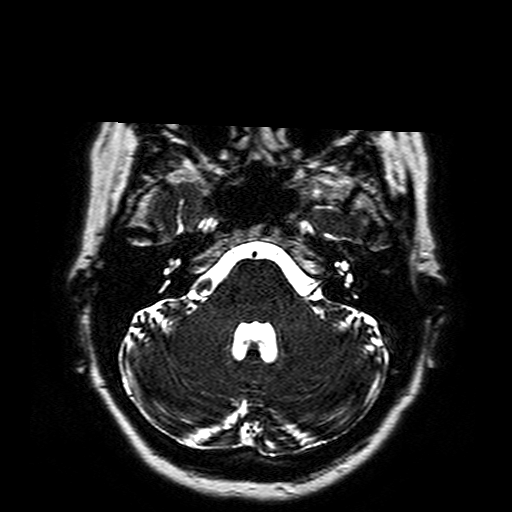
Axial MRI of the internal auditory canals at 1.5 T in a female patient, from routine clinical care. The patient's right is on the left of the image.
T2-weighted 3D DRIVE, slice 27 of 72 (counted upward, 0.6 mm apart).
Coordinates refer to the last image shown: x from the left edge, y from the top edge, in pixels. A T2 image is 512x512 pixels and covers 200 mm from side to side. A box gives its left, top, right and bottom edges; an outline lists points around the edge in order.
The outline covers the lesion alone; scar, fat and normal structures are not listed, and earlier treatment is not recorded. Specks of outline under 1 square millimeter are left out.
Right vestibular schwannoma (acoustic neuroma): box (x1=196 y1=279 x2=212 y2=292). On this slice it is 7.5 mm along its longest axis and 4.5 mm across.
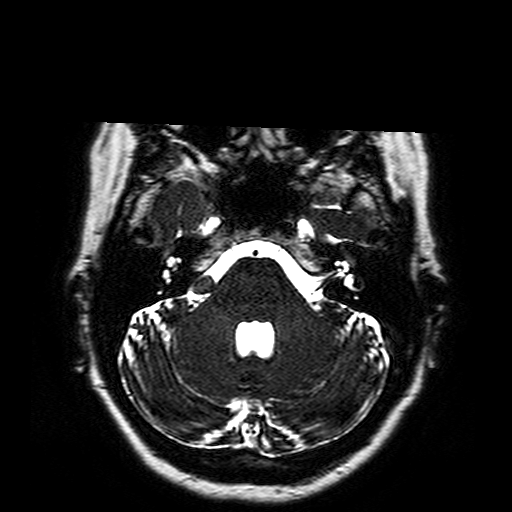
Slice 29 of 72, 1.2 mm higher.
Schwannoma, outline (213,277), (210,275), (206,275), (206,276), (196,280), (194,282), (193,292), (195,294), (208,294), (208,293), (212,292), (214,289), (214,286), (215,286), (215,282), (214,282). On this slice it is 9.7 mm along its longest axis and 7.4 mm across. Its signal is lower than that of CSF on this sequence.
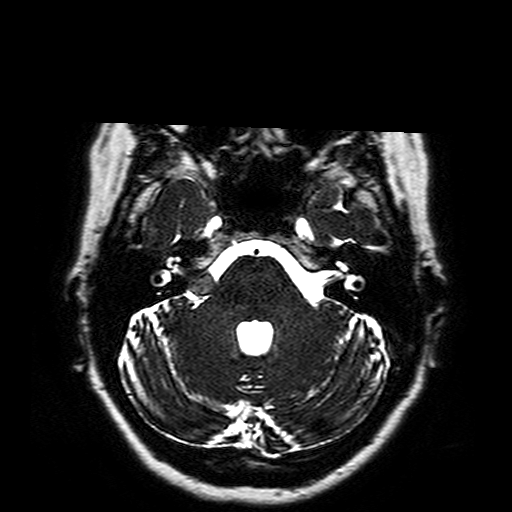
Slice 31 of 72, 1.2 mm higher.
Schwannoma, outline (210,273), (205,273), (203,275), (196,277), (189,277), (187,282), (187,289), (189,289), (192,294), (199,297), (205,297), (213,293), (213,291), (216,288), (216,283), (213,276). On this slice it is 12 mm along its longest axis and 10 mm across.
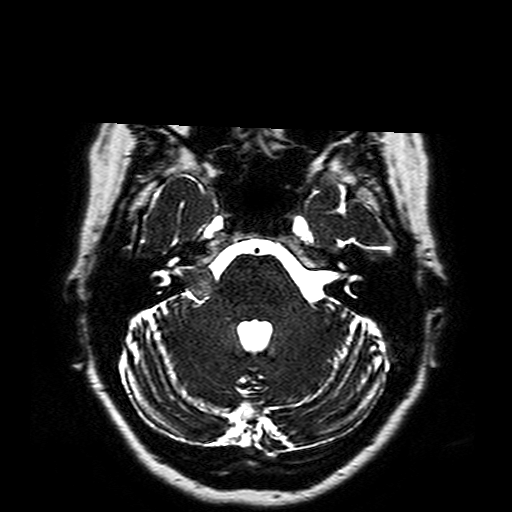
Slice 33 of 72, 1.2 mm higher.
Schwannoma, outline (180,269), (183,281), (187,284), (193,297), (198,301), (202,301), (204,298), (210,296), (218,290), (218,286), (215,283), (214,274), (210,268). On this slice it is 17 mm along its longest axis and 14 mm across. Its signal is lower than that of CSF on this sequence.
These levels pass through the lower part of the tumor, which is 11 mm tall in all.